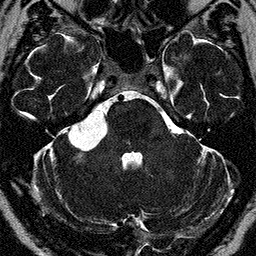
Axial MRI of the internal auditory canals at 1 T in a male patient, from routine clinical care. The patient's right is on the left of the image.
T2-weighted, slice 25 of 40 (counted upward, 0.8 mm apart).
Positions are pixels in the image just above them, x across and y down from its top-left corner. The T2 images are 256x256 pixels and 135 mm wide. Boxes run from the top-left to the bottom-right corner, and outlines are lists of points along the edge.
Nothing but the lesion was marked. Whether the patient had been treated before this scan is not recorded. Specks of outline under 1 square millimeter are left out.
Acoustic neuroma (vestibular schwannoma) on the right, box x1=68, y1=110, x2=108, y2=152. It measures 25 x 18 mm on this slice (longest diameter and the width at right angles to it).
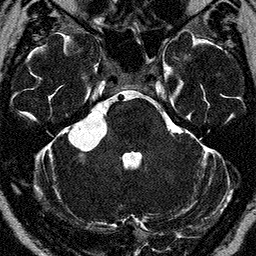
Slice 26 of 40, 0.8 mm higher.
Tumor: box x1=68, y1=110, x2=107, y2=152. It measures 24 x 18 mm on this slice (longest diameter and the width at right angles to it).
These levels pass through the upper part of a right acoustic neuroma (vestibular schwannoma) that spans 28 mm from bottom to top.